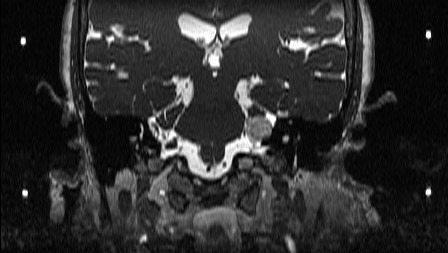
Stereotactic planning MRI (1.5 T), 71-year-old woman, reformatted in the coronal plane from axial slices. Superior is up; the patient's left is on the viewer's right.
Thin-slice T2-weighted CISS, coronal plane.
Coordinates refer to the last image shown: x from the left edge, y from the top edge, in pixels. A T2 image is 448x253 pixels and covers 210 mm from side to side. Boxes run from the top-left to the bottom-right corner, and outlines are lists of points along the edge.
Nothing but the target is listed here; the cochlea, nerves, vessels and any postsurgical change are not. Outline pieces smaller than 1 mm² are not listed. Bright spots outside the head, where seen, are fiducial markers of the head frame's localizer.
Left acoustic neuroma (vestibular schwannoma): box (x1=245 y1=115 x2=272 y2=140). It measures 13 mm from side to side and 12 mm from top to bottom in this plane. Compared with the bright fluid it appears gray.
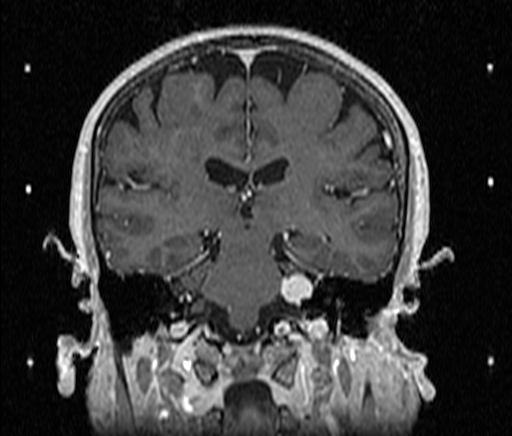
Contrast-enhanced T1-weighted, same coronal plane.
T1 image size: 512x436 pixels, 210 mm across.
The tumor on this image: box (x1=281 y1=273 x2=313 y2=302). It measures 13 mm from side to side and 12 mm from top to bottom in this plane. It enhances strongly and fairly evenly.
Overall extent on T1: 14 mm transverse, 12 mm anteroposterior, 12 mm craniocaudal. Volume 0.94 cm³.